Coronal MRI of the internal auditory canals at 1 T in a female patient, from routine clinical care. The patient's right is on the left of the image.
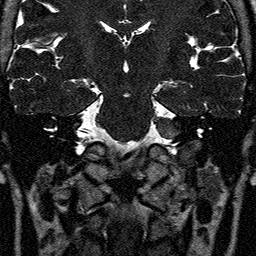
Slice 17 of 30, T2-weighted (0.7 mm spacing, numbered from anterior to posterior).
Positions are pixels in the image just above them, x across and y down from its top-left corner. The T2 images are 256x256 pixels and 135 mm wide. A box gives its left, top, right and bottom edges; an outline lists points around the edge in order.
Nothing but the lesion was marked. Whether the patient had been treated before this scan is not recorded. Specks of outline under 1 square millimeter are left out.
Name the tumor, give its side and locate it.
Acoustic neuroma (vestibular schwannoma) on the left, box {"left": 154, "top": 118, "right": 187, "bottom": 139}. Longest in-plane diameter 18 mm, perpendicular width 11 mm. Compared with the bright fluid it appears gray.
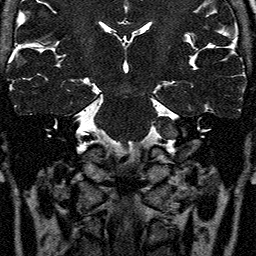
Slice 19 of 30, 1.4 mm further back.
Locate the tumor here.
Tumor: box {"left": 154, "top": 116, "right": 182, "bottom": 139}. Longest in-plane diameter 15 mm, perpendicular width 11 mm.
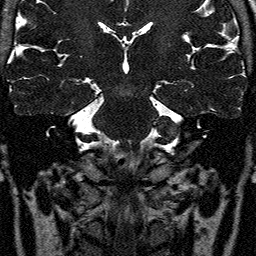
Slice 21 of 30, 1.4 mm further back.
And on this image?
Tumor: box {"left": 154, "top": 116, "right": 179, "bottom": 138}. Longest in-plane diameter 14 mm, perpendicular width 11 mm. Compared with the bright fluid it appears gray.
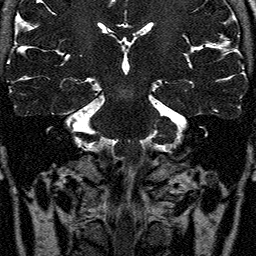
Slice 23 of 30, 1.4 mm further back.
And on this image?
Tumor: box {"left": 155, "top": 116, "right": 177, "bottom": 136}. Longest in-plane diameter 12 mm, perpendicular width 9.8 mm.
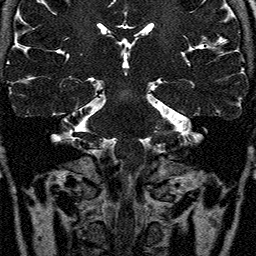
Slice 25 of 30, 1.4 mm further back.
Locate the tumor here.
Tumor: box {"left": 158, "top": 123, "right": 173, "bottom": 132}. Longest in-plane diameter 8.6 mm, perpendicular width 6 mm.
These levels pass through the back part of the tumor, which measures 13 mm from front to back in all.